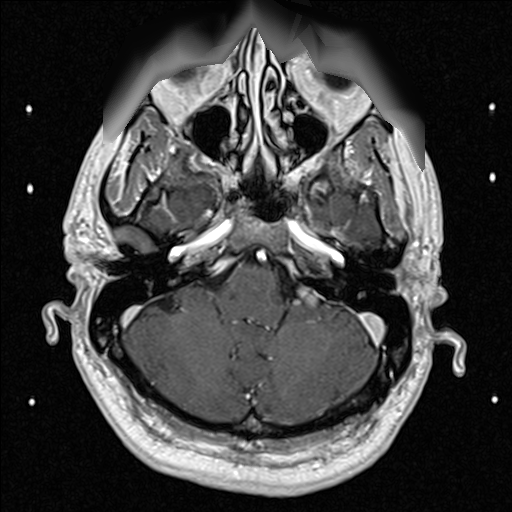
Stereotactic planning MRI (1.5 T), axial, 64-year-old male patient. Standard radiological display.
T1-weighted with contrast image, slice 30/120 from the bottom; slice spacing 1.5 mm.
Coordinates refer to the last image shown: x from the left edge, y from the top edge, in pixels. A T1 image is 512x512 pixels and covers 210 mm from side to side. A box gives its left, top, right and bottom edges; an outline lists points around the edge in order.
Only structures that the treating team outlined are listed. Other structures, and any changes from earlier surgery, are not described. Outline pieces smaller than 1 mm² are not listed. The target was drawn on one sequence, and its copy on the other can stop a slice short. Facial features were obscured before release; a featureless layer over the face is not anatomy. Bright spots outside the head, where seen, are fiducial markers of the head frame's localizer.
Left acoustic neuroma (vestibular schwannoma): box {"left": 299, "top": 288, "right": 316, "bottom": 306}. On this slice it is 8.7 mm along its longest axis and 4.3 mm across. The lesion enhances. This is the lowest slice with a tumor outline.
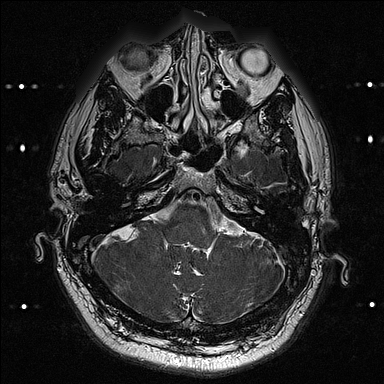
T2-weighted 3D turbo spin-echo image, slice 16/40 from the bottom; slice spacing 1.5 mm.
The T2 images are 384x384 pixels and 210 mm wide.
The tumor on this image: outline [238,235], [232,235], [226,230], [222,224], [224,219], [227,218], [231,220], [239,226], [240,230]. On this slice it is 12 mm along its longest axis and 7.1 mm across.
The left cochlea: box {"left": 255, "top": 207, "right": 263, "bottom": 213}.
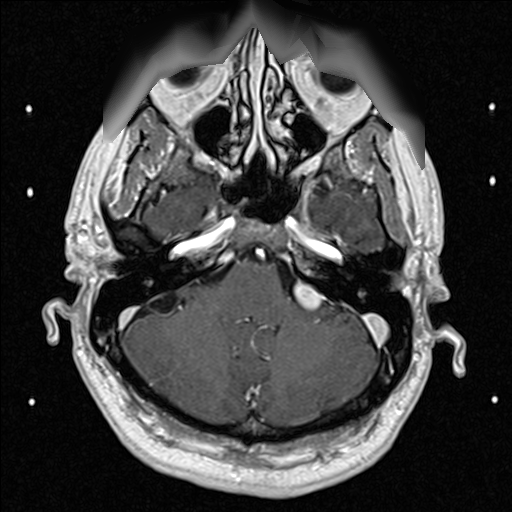
The matching T1-weighted with contrast slice (31 of 120).
The tumor on this image: outline [298,284], [302,283], [309,286], [319,294], [321,300], [317,307], [314,309], [306,308], [299,301], [295,292], [295,287]. On this slice it is 13 mm along its longest axis and 8.2 mm across. The lesion enhances fairly homogeneously.
The left cochlea: box {"left": 339, "top": 269, "right": 350, "bottom": 277}.
These levels pass through the lower part of the tumor, which is 16 mm tall in all.
The shortest distance from the tumor to the cochlea, over all slices, is 4.2 mm.